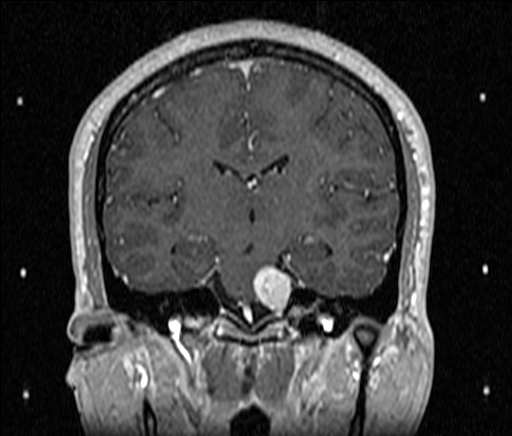
Coronal reformats of a 1.5 T MRI of the head in a 25-year-old female patient, acquired in the axial plane for Gamma Knife radiosurgery planning. The head is up and the patient's right is on the left of the image.
Coronal view 1/3 (anterior first), contrast-enhanced T1-weighted.
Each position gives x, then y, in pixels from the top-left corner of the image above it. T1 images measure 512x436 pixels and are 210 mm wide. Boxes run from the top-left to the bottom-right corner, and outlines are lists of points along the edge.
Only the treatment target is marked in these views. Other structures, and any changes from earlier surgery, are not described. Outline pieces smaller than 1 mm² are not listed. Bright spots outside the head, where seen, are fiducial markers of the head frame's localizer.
On the patient's left side there is an acoustic neuroma (vestibular schwannoma): box {"x1": 254, "y1": 266, "x2": 292, "y2": 317}. Transverse 16 mm, craniocaudal 21 mm in this plane. The lesion enhances fairly homogeneously.
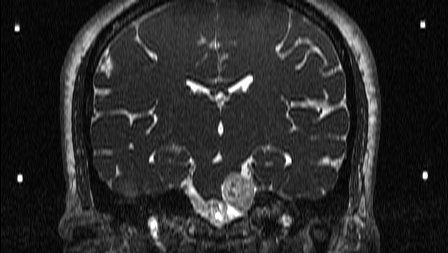
CISS, same coronal plane.
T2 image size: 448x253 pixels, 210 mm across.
Tumor: box {"x1": 222, "y1": 172, "x2": 255, "y2": 217}. Transverse 15 mm, craniocaudal 21 mm in this plane. Its signal is lower than that of CSF on this sequence.
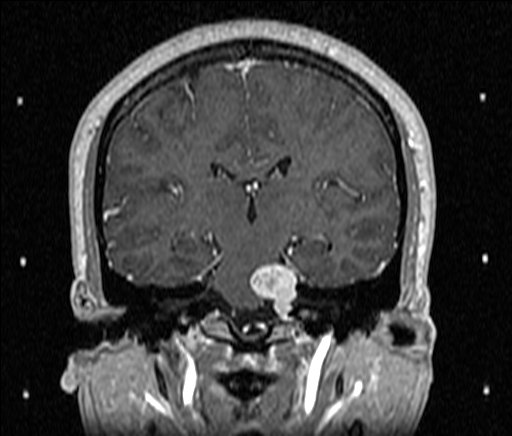
Coronal view 2/3 (anterior first), contrast-enhanced T1-weighted.
Tumor: box {"x1": 249, "y1": 262, "x2": 297, "y2": 320}. Transverse 20 mm, craniocaudal 24 mm in this plane.
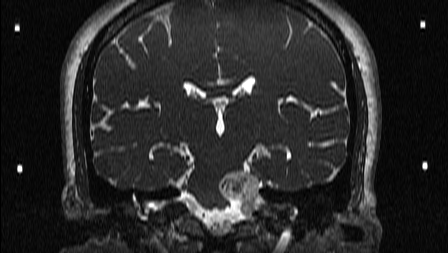
CISS, same coronal plane.
Tumor: box {"x1": 218, "y1": 169, "x2": 260, "y2": 220}. Transverse 20 mm, craniocaudal 24 mm in this plane.
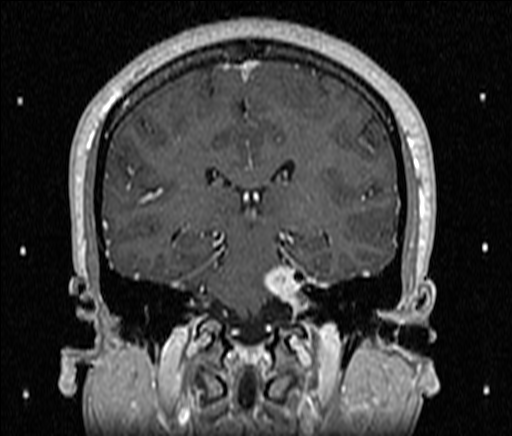
Coronal view 3/3 (anterior first), contrast-enhanced T1-weighted.
Tumor: box {"x1": 263, "y1": 266, "x2": 309, "y2": 313}. Transverse 19 mm, craniocaudal 19 mm in this plane. It is bright after contrast.
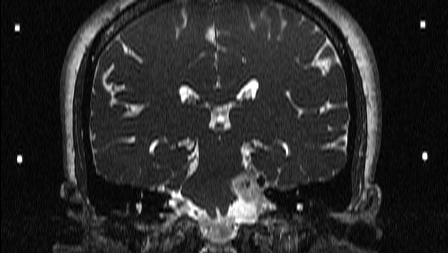
CISS, same coronal plane.
Tumor: box {"x1": 230, "y1": 172, "x2": 270, "y2": 213}. Transverse 19 mm, craniocaudal 19 mm in this plane.
Overall extent on T1: 25 mm transverse, 18 mm anteroposterior, 24 mm craniocaudal. Volume 3.2 cm³.